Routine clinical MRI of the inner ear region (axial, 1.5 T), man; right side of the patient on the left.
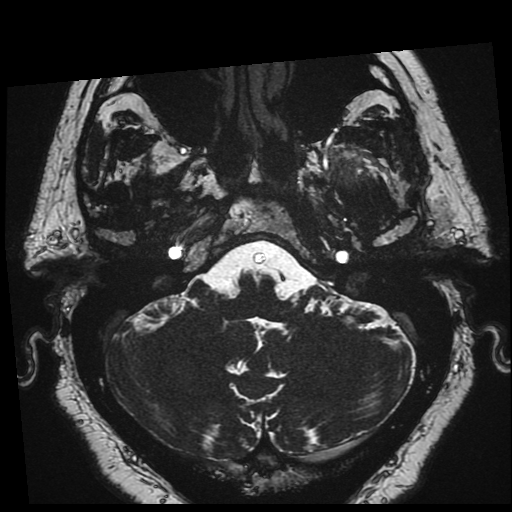
Slice 27 of 68, heavily T2-weighted 3D FIESTA (0.5 mm spacing, numbered from below).
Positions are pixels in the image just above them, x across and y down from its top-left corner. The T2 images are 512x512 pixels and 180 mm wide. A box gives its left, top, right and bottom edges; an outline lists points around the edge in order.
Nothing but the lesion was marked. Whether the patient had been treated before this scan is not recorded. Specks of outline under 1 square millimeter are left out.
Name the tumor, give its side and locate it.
Acoustic neuroma (vestibular schwannoma) on the left, outline (307 289), (307 295), (311 295), (313 298), (326 300), (327 293), (319 285), (310 286). On this slice it is 7.7 mm along its longest axis and 5.1 mm across.
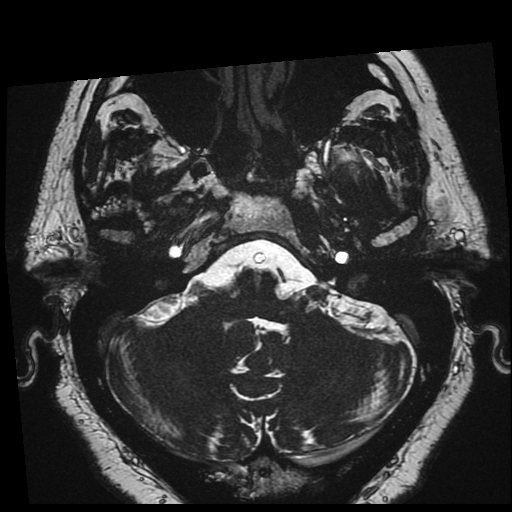
Slice 29 of 68, 1 mm higher.
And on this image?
Schwannoma, outline (307 289), (307 293), (309 294), (309 296), (311 298), (313 298), (315 301), (323 301), (330 294), (329 290), (325 290), (321 287), (314 286), (314 285). On this slice it is 8.2 mm along its longest axis and 5.4 mm across. Its signal is lower than that of CSF on this sequence.
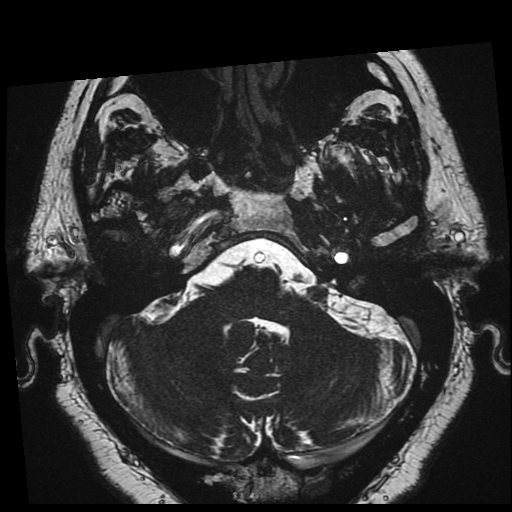
Slice 31 of 68, 1 mm higher.
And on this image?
Schwannoma, 2 parts, outline (309 287), (308 288), (309 297), (313 301), (322 303), (323 301), (326 300), (326 298), (328 296), (328 289), (323 288), (320 285); box {"x1": 295, "y1": 276, "x2": 300, "y2": 282}. It is darker than the cerebrospinal fluid.
These levels pass through the lower part of a left acoustic neuroma (vestibular schwannoma) that spans 16 mm from bottom to top.